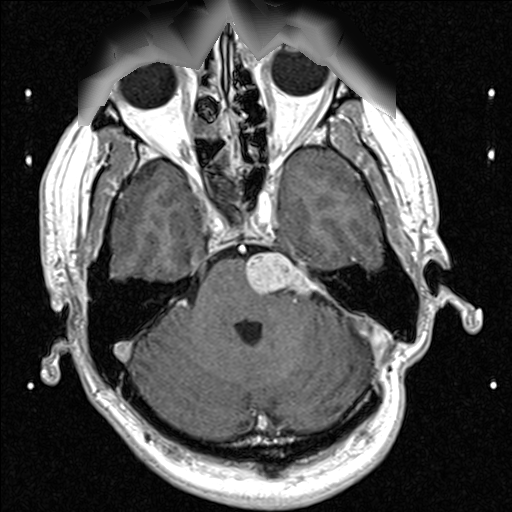
Stereotactic planning MRI (1.5 T), axial, 51-year-old man. Standard radiological display.
Contrast-enhanced T1-weighted, slice 32 of 120 (counted upward, 1.5 mm apart).
FINDINGS:
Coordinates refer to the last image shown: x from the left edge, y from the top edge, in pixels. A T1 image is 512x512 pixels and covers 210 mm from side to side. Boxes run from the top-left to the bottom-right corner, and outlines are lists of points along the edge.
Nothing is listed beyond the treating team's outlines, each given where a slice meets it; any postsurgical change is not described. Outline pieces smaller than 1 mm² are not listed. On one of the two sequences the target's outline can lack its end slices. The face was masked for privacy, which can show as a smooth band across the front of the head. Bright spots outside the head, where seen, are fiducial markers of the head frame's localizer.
On the patient's left side there is a vestibular schwannoma: box left=246, top=253, right=308, bottom=294. Longest in-plane diameter 28 mm, perpendicular width 19 mm. Enhancement is strong and mostly uniform.
Impression:
This level passes through the middle part of the tumor, which is 26 mm tall in all.